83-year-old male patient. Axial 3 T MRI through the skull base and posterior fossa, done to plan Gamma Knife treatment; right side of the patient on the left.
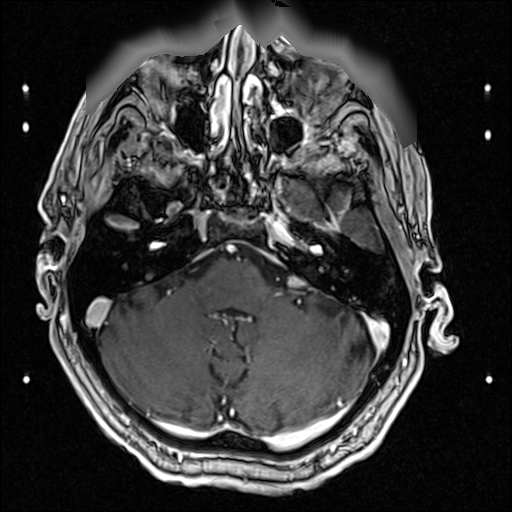
Slice 35 of 120, post-gadolinium T1-weighted (1.5 mm spacing, numbered from below).
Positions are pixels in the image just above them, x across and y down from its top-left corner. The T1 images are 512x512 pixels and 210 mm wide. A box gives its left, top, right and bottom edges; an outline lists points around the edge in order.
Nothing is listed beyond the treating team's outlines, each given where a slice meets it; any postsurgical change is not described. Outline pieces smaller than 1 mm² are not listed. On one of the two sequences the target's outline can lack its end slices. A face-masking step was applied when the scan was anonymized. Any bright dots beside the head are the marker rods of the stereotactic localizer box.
On the patient's left side there is a vestibular schwannoma (acoustic neuroma): box [287, 275, 306, 287]. Longest in-plane diameter 7.7 mm, perpendicular width 5 mm. It is bright after contrast. This is the lowest slice with a tumor outline.
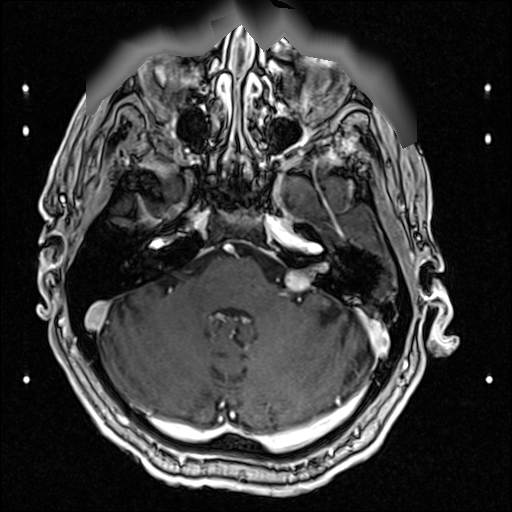
Post-gadolinium T1-weighted, one slice higher (36/120).
Schwannoma, outline (286, 285), (286, 275), (291, 270), (303, 270), (311, 266), (324, 262), (329, 264), (328, 269), (323, 273), (318, 272), (316, 273), (312, 282), (308, 289), (301, 292), (294, 292), (287, 288). Longest in-plane diameter 20 mm, perpendicular width 9.8 mm. It enhances unevenly, with darker areas inside.
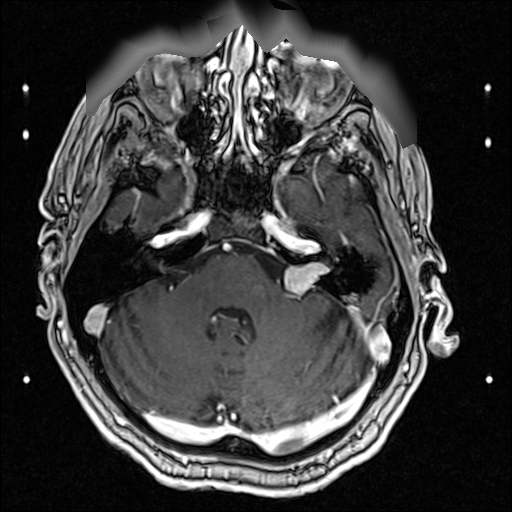
Post-gadolinium T1-weighted, one slice higher (37/120).
Schwannoma, box [284, 263, 330, 294]. Longest in-plane diameter 20 mm, perpendicular width 12 mm. The lesion enhances fairly homogeneously.
These levels pass through the lower part of the tumor, which is 10 mm tall in all.